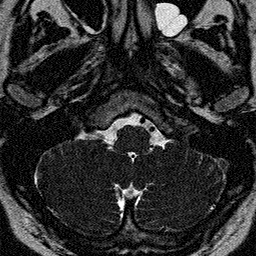
Routine MRI of the internal auditory meatuses and cerebellopontine angles, axial plane, 1 T, male patient. The patient's left is on the viewer's right.
Thin-slice T2-weighted image, slice 2/40 from the bottom; slice spacing 0.8 mm.
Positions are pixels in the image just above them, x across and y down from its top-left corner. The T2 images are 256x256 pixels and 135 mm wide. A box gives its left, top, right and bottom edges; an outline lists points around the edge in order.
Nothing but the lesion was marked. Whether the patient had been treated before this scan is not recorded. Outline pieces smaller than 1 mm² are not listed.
On the patient's right side there is a vestibular schwannoma: outline (85,135), (85,139), (88,139), (88,140), (99,140), (99,139), (101,139), (101,136), (99,134), (97,134), (97,132), (90,132). On this slice it is 8.6 mm along its longest axis and 5.1 mm across. Its signal is lower than that of CSF on this sequence. This is the lowest slice with a tumor outline.
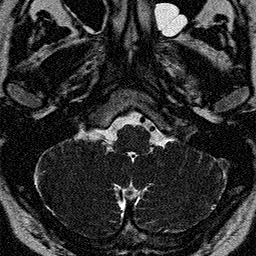
Slice 3 of 40.
The tumor on this image: outline (87,133), (88,137), (90,138), (90,140), (92,142), (100,141), (105,137), (105,135), (103,135), (103,133), (97,132), (96,129), (93,129). On this slice it is 9.6 mm along its longest axis and 7.1 mm across.
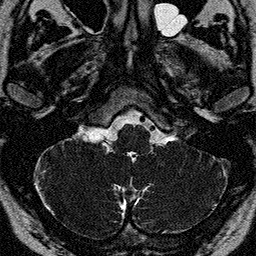
Slice 4 of 40.
The tumor on this image: outline (82,139), (85,142), (99,143), (99,142), (103,141), (105,139), (105,137), (108,136), (109,131), (107,129), (103,129), (103,128), (86,127), (85,131), (82,133). On this slice it is 15 mm along its longest axis and 9.9 mm across.
These levels pass through the lower part of the tumor, which is 28 mm tall in all.